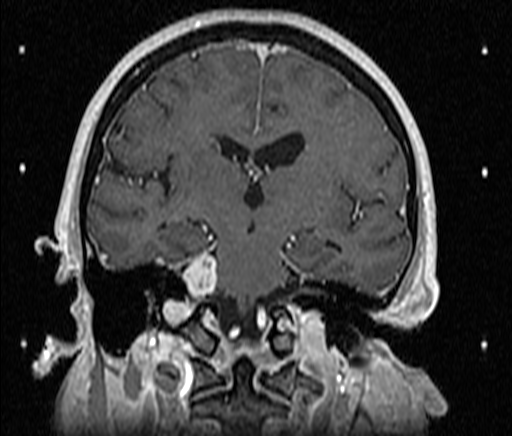
Stereotactic planning MRI (1.5 T), 62-year-old woman, reformatted in the coronal plane from axial slices. Superior is up; the patient's left is on the viewer's right.
Contrast-enhanced T1-weighted 3D gradient-echo, coronal plane 1 of 3, front to back.
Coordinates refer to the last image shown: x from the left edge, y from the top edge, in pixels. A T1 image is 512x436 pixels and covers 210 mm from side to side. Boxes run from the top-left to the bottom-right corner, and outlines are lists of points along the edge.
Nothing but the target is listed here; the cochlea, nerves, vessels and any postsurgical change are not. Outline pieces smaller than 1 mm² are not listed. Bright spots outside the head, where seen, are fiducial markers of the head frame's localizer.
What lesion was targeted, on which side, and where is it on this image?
On the patient's right side there is an acoustic neuroma (vestibular schwannoma): box {"x1": 183, "y1": 251, "x2": 217, "y2": 298}. Transverse 14 mm, craniocaudal 19 mm in this plane. It enhances and is brighter than brain.
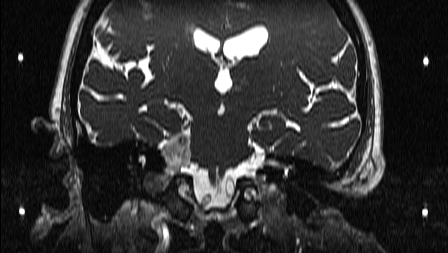
Thin-slice T2-weighted CISS, same coronal plane.
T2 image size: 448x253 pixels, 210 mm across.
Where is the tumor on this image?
The tumor on this image: box {"x1": 161, "y1": 130, "x2": 191, "y2": 171}. Transverse 14 mm, craniocaudal 19 mm in this plane. It is darker than the cerebrospinal fluid.
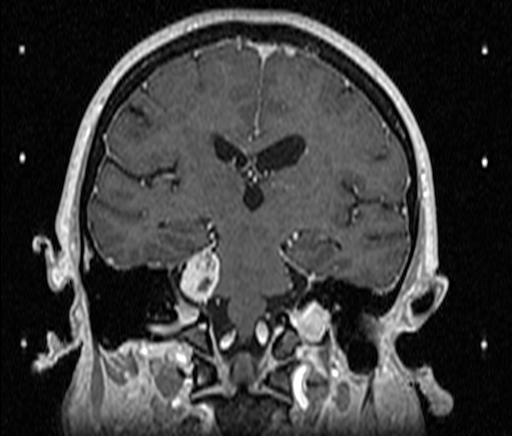
Contrast-enhanced T1-weighted 3D gradient-echo, coronal plane 2 of 3, front to back.
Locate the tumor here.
The tumor on this image: box {"x1": 180, "y1": 248, "x2": 220, "y2": 302}. Transverse 16 mm, craniocaudal 22 mm in this plane. It enhances unevenly, with darker areas inside.
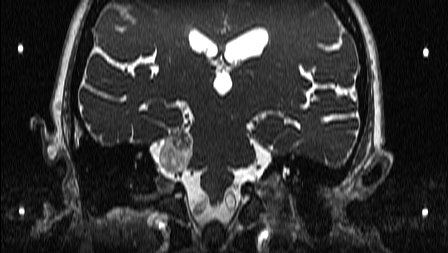
Thin-slice T2-weighted CISS, same coronal plane.
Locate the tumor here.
The tumor on this image: box {"x1": 159, "y1": 127, "x2": 194, "y2": 175}. Transverse 16 mm, craniocaudal 22 mm in this plane.
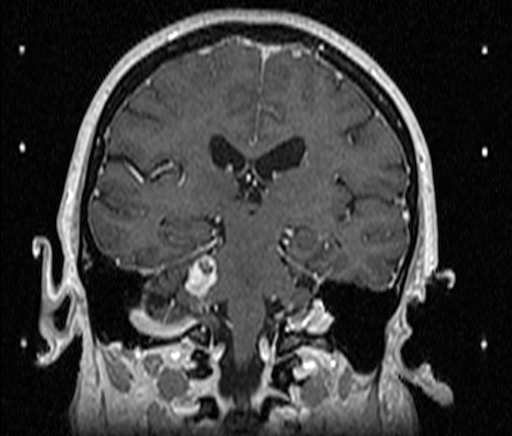
Contrast-enhanced T1-weighted 3D gradient-echo, coronal plane 3 of 3, front to back.
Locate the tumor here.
The tumor on this image: box {"x1": 185, "y1": 255, "x2": 217, "y2": 296}. Transverse 13 mm, craniocaudal 17 mm in this plane. Enhancement is heterogeneous, with some poorly enhancing parts.
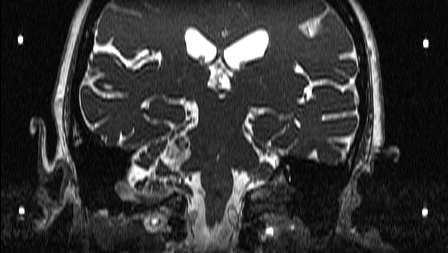
Thin-slice T2-weighted CISS, same coronal plane.
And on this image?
The tumor on this image: box {"x1": 163, "y1": 133, "x2": 191, "y2": 169}. Transverse 13 mm, craniocaudal 17 mm in this plane.
Overall extent on T1: 20 mm transverse, 17 mm anteroposterior, 22 mm craniocaudal. Volume 2.6 cm³.